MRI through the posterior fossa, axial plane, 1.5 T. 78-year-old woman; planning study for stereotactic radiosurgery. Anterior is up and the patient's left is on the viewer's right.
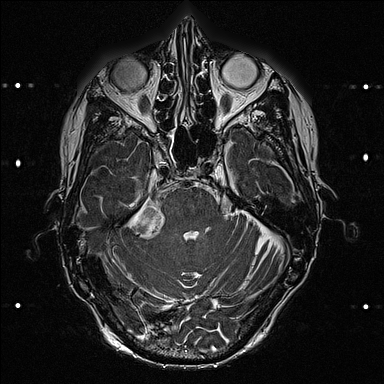
Slice 24 of 40, thin-slice T2-weighted TSE (1.5 mm spacing, numbered from below).
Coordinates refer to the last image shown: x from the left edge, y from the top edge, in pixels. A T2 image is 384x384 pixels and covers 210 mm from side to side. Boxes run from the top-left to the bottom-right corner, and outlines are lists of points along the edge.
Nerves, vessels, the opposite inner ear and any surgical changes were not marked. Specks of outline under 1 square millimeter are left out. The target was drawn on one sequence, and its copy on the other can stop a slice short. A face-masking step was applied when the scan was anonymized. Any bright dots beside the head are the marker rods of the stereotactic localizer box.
Vestibular schwannoma (acoustic neuroma) on the right, outline (165 217), (164 224), (159 232), (155 235), (148 237), (142 236), (137 233), (135 229), (140 215), (148 207), (154 208), (162 212). Longest in-plane diameter 18 mm, perpendicular width 15 mm.
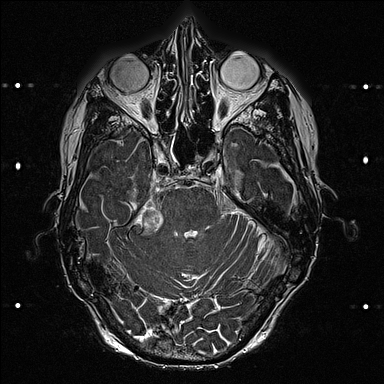
Thin-slice T2-weighted TSE, one slice higher (25/40).
The tumor on this image: outline (161 214), (163 217), (162 223), (155 232), (146 232), (143 230), (141 225), (142 219), (143 213), (150 208), (153 209). Longest in-plane diameter 14 mm, perpendicular width 12 mm.
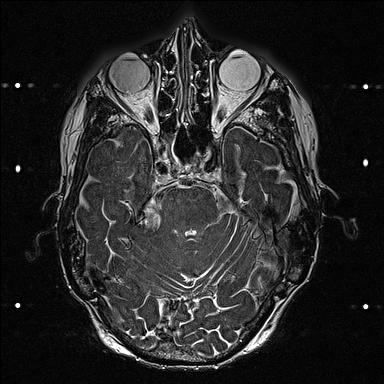
Thin-slice T2-weighted TSE, one slice higher (26/40).
The tumor on this image: outline (155 226), (151 226), (147 224), (147 219), (150 212), (153 211), (160 217), (160 222). Longest in-plane diameter 8.2 mm, perpendicular width 8.1 mm.
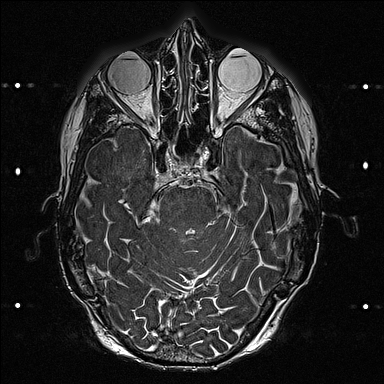
Thin-slice T2-weighted TSE, one slice higher (27/40).
The tumor on this image: box {"x1": 151, "y1": 216, "x2": 156, "y2": 222}. Longest in-plane diameter 3.3 mm, perpendicular width 3.2 mm.
These levels pass through the upper part of the tumor, which is 24 mm tall in all.